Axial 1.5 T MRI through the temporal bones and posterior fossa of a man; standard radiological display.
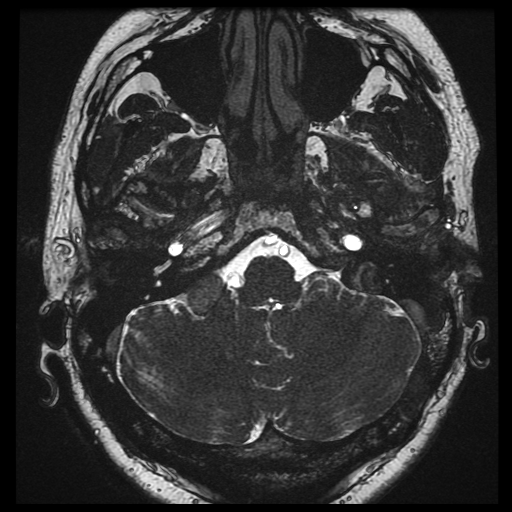
FIESTA image, slice 21/64 from the bottom; slice spacing 0.5 mm.
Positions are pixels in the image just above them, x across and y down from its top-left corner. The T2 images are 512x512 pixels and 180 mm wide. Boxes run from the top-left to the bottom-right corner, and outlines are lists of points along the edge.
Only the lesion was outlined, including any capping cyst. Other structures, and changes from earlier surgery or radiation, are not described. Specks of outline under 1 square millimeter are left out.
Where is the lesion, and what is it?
There is a right-sided acoustic neuroma (vestibular schwannoma), box left=187, top=274, right=225, bottom=315. Longest in-plane diameter 17 mm, perpendicular width 11 mm. Compared with the bright fluid it appears gray.
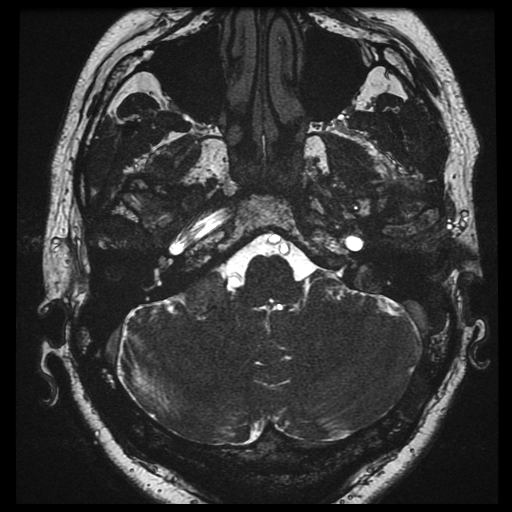
Slice 23 of 64.
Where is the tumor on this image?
Tumor: box left=185, top=272, right=225, bottom=317. Longest in-plane diameter 18 mm, perpendicular width 12 mm. Compared with the bright fluid it appears gray.
These levels pass through the lower part of a right acoustic neuroma (vestibular schwannoma) that spans 20 mm from bottom to top.